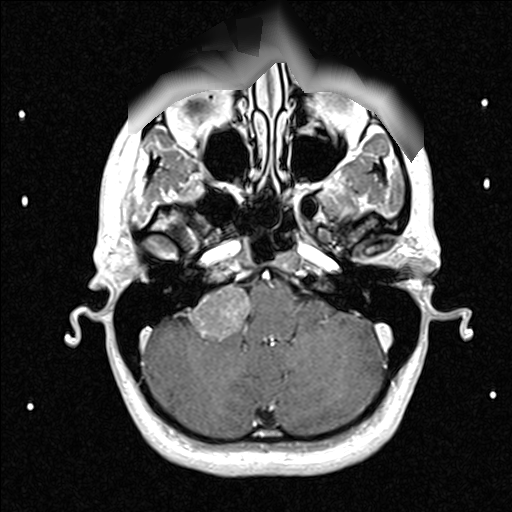
MRI through the posterior fossa, axial plane, 1.5 T. 37-year-old female patient; planning study for stereotactic radiosurgery. Anterior is up and the patient's left is on the viewer's right.
Slice 38 of 120, T1-weighted with contrast (1.5 mm spacing, numbered from below).
FINDINGS:
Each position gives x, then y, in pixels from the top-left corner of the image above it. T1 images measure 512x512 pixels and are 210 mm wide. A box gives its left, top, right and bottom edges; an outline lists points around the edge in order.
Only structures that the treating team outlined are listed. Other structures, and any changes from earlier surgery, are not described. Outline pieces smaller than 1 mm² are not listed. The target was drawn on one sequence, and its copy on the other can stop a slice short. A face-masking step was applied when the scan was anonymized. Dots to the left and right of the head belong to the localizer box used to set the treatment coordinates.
Right vestibular schwannoma: outline [192, 312], [202, 303], [202, 297], [204, 294], [225, 288], [242, 290], [251, 306], [240, 329], [228, 337], [219, 339], [202, 337], [196, 330]. Longest in-plane diameter 25 mm, perpendicular width 21 mm. It enhances strongly and fairly evenly.
Right cochlea: box left=186, top=269, right=195, bottom=275.
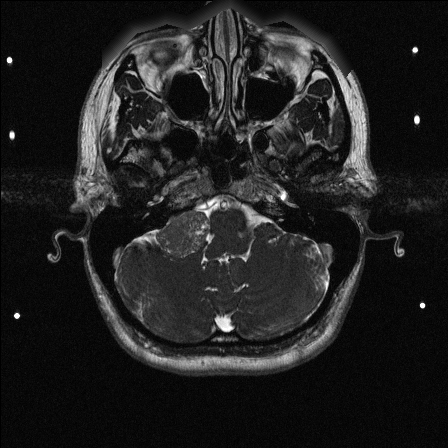
Nearly the same level, thin-slice T2-weighted CISS, slice 23/80.
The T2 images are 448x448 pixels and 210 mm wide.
The tumor on this image: outline [210, 227], [201, 247], [197, 251], [183, 256], [170, 255], [164, 251], [158, 237], [159, 232], [168, 225], [169, 221], [167, 219], [169, 217], [188, 212], [203, 214]. Longest in-plane diameter 25 mm, perpendicular width 21 mm. It is darker than the cerebrospinal fluid.
Right cochlea: 2 parts, box left=154, top=195, right=160, bottom=201; box left=160, top=196, right=163, bottom=199.
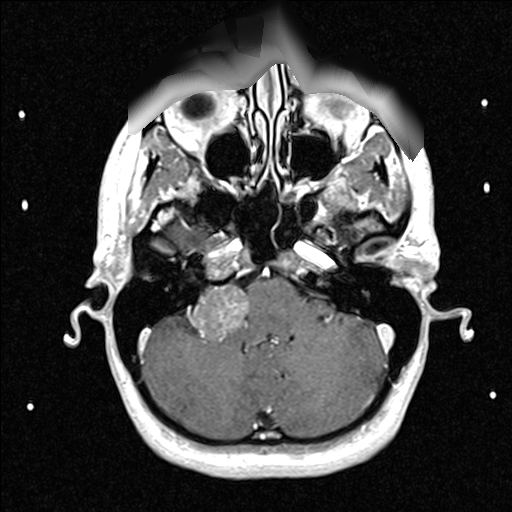
T1-weighted with contrast, one slice higher (39/120).
The tumor on this image: outline [203, 337], [197, 330], [192, 316], [200, 301], [212, 289], [226, 285], [240, 288], [249, 302], [249, 312], [243, 325], [236, 332], [220, 338], [209, 339]. Longest in-plane diameter 25 mm, perpendicular width 20 mm.
Right cochlea: box left=184, top=267, right=198, bottom=276.
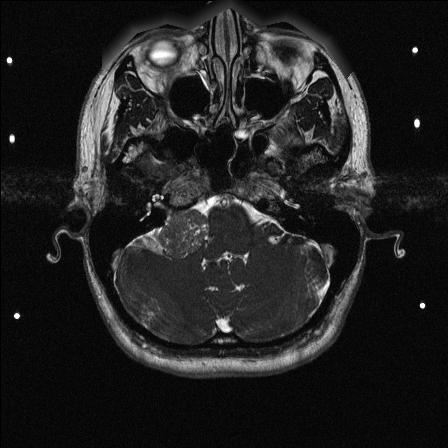
Nearly the same level, thin-slice T2-weighted CISS, slice 24/80.
The tumor on this image: outline [208, 221], [209, 232], [203, 245], [197, 250], [175, 257], [170, 256], [163, 249], [159, 237], [160, 233], [173, 215], [191, 210], [200, 212]. Longest in-plane diameter 25 mm, perpendicular width 20 mm.
Right cochlea: box left=152, top=194, right=164, bottom=202.
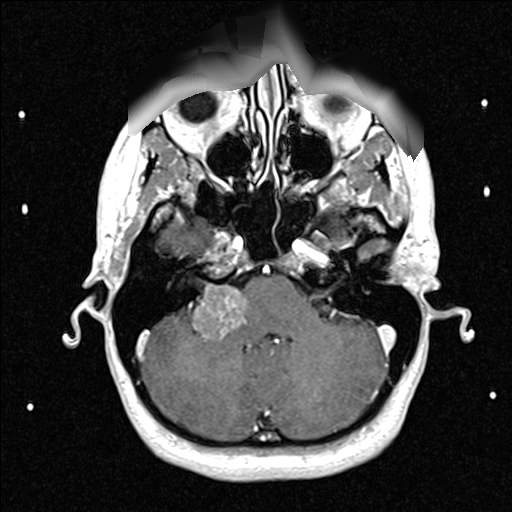
T1-weighted with contrast, one slice higher (40/120).
The tumor on this image: outline [201, 335], [193, 318], [195, 310], [204, 298], [207, 284], [237, 290], [248, 306], [243, 323], [218, 339]. Longest in-plane diameter 24 mm, perpendicular width 22 mm. Enhancement is strong and mostly uniform.
Right cochlea: box left=185, top=269, right=196, bottom=275.
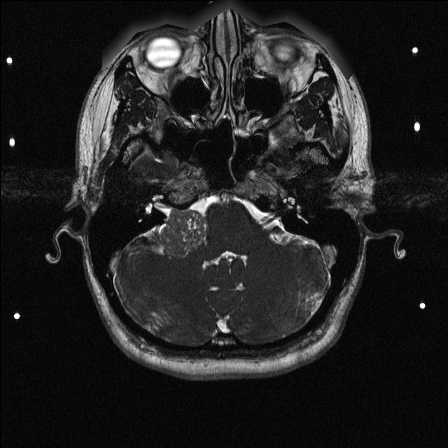
Nearly the same level, thin-slice T2-weighted CISS, slice 25/80.
The tumor on this image: outline [207, 225], [204, 242], [188, 254], [181, 256], [167, 254], [160, 243], [161, 231], [170, 220], [174, 209], [190, 211], [200, 214]. Longest in-plane diameter 24 mm, perpendicular width 21 mm.
Right cochlea: box left=152, top=195, right=163, bottom=201.
Impression:
These levels pass through the middle part of a right vestibular schwannoma that spans 24 mm from bottom to top.
The shortest distance from the tumor to the cochlea, over all slices, is 6.6 mm.